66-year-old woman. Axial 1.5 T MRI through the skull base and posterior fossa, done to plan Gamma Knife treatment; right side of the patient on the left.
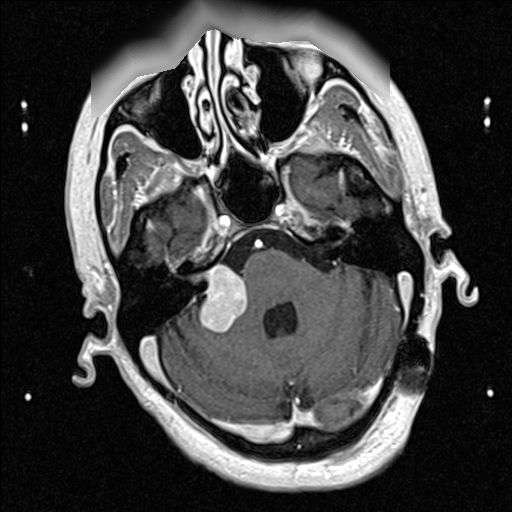
Contrast-enhanced T1-weighted, slice 33 of 120 (counted upward, 1.5 mm apart).
FINDINGS:
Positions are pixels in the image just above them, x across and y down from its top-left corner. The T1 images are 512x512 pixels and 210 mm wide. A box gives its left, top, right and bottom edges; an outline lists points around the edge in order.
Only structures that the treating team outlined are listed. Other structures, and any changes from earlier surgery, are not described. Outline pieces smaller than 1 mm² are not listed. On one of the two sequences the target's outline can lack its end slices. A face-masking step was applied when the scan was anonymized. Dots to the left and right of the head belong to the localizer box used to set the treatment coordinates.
Right acoustic neuroma (vestibular schwannoma): outline [191, 277], [208, 271], [218, 264], [230, 268], [244, 282], [248, 298], [247, 308], [226, 332], [215, 332], [202, 326], [200, 320], [200, 311], [207, 298], [207, 287], [204, 281], [191, 281]. It measures 28 x 23 mm on this slice (longest diameter and the width at right angles to it). It is bright after contrast.
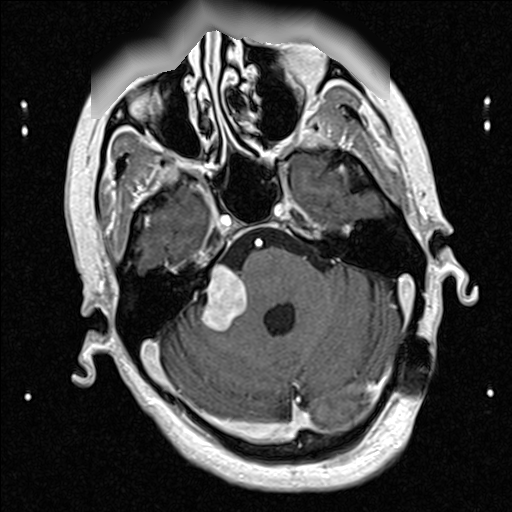
Contrast-enhanced T1-weighted, one slice higher (34/120).
Tumor: outline [217, 264], [225, 266], [236, 274], [244, 283], [247, 294], [246, 310], [235, 319], [229, 328], [223, 332], [208, 328], [201, 320], [207, 302], [208, 287], [212, 271]. It measures 28 x 20 mm on this slice (longest diameter and the width at right angles to it). It enhances strongly and fairly evenly.
Impression:
The tumor is at its widest on T1 slice 33: 28 x 23 mm. Over all slices it is 21 mm tall, with a volume of 5.3 cm³.